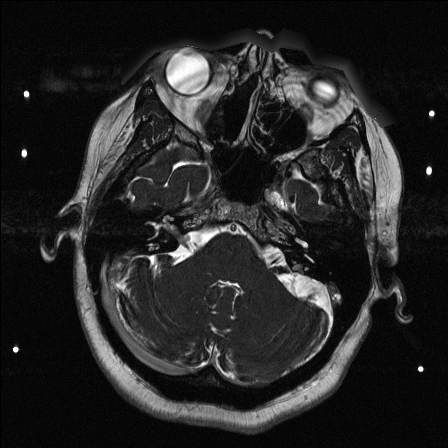
54-year-old female patient. Axial 1.5 T MRI through the skull base and posterior fossa, done to plan Gamma Knife treatment; right side of the patient on the left.
High-resolution T2-weighted (CISS), slice 24 of 80 (counted upward, 1.5 mm apart).
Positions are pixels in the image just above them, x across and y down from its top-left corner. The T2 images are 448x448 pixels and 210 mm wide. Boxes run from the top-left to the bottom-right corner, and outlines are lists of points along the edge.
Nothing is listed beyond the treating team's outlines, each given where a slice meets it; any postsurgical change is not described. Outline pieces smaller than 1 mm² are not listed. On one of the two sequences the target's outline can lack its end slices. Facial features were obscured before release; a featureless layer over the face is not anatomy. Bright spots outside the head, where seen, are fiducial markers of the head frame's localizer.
There is a right-sided vestibular schwannoma (acoustic neuroma), outline (x=181, y=235), (x=179, y=238), (x=176, y=238), (x=167, y=229), (x=163, y=227), (x=163, y=224), (x=169, y=224), (x=172, y=226), (x=176, y=230), (x=176, y=232), (x=182, y=233). It measures 10 x 4.2 mm on this slice (longest diameter and the width at right angles to it).
Cochlea on the right, box x1=162, y1=215, x2=174, y2=222.
This level passes through the lower part of a right vestibular schwannoma (acoustic neuroma) that spans 7.5 mm from bottom to top.
At their closest over all slices, the outlines of the tumor and the cochlea are 1.3 mm apart.